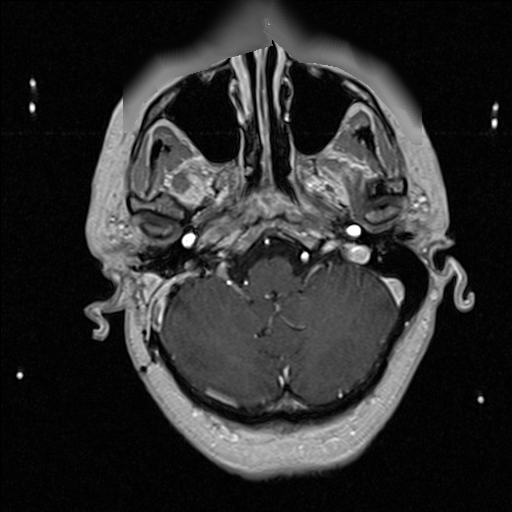
Stereotactic planning MRI (1.5 T), axial, 60-year-old female patient. Standard radiological display.
Contrast-enhanced T1-weighted 3D gradient-echo, slice 27 of 120 (counted upward, 1.5 mm apart).
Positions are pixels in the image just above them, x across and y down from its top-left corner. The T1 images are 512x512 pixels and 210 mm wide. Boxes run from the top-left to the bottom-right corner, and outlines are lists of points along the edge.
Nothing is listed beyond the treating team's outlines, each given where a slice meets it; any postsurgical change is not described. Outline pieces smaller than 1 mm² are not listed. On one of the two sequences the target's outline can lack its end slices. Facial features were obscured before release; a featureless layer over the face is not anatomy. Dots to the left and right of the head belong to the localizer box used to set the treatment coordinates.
Right vestibular schwannoma: box x1=218, y1=262, x2=226, y2=276. Longest in-plane diameter 5.9 mm, perpendicular width 3.2 mm. It enhances and is brighter than brain. This slice clips the lower edge of the tumor.
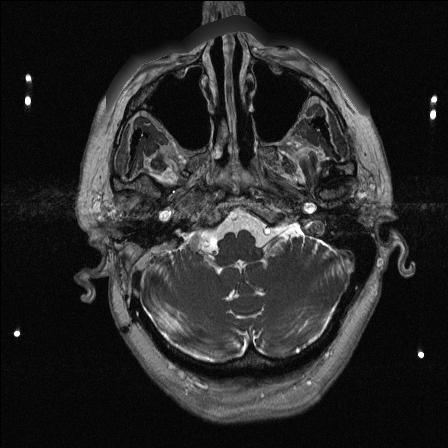
The matching high-resolution T2-weighted (CISS) slice (16 of 80).
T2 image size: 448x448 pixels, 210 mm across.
The tumor on this image: box x1=190, y1=235, x2=199, y2=249. Longest in-plane diameter 6.6 mm, perpendicular width 4 mm.
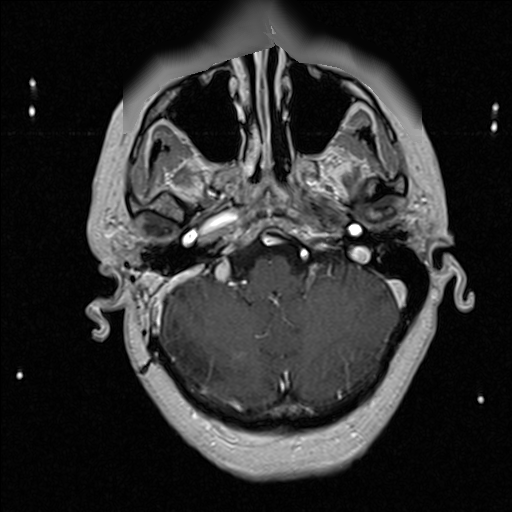
Slice 28 of 120, contrast-enhanced T1-weighted 3D gradient-echo.
The tumor on this image: outline (x=225, y=262), (x=230, y=265), (x=229, y=274), (x=224, y=282), (x=218, y=280), (x=215, y=275), (x=215, y=270), (x=217, y=267), (x=221, y=263). Longest in-plane diameter 8.2 mm, perpendicular width 5.7 mm. The lesion enhances fairly homogeneously.
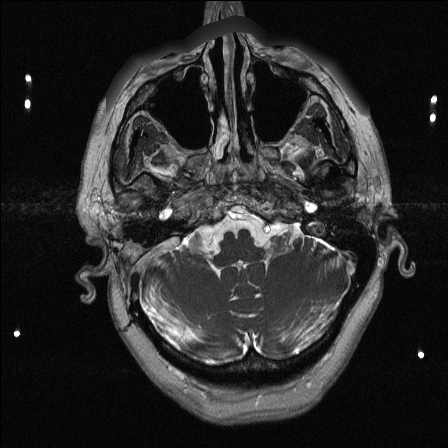
The matching high-resolution T2-weighted (CISS) slice (17 of 80).
The tumor on this image: outline (x=201, y=236), (x=201, y=245), (x=199, y=251), (x=195, y=253), (x=190, y=251), (x=188, y=247), (x=189, y=240), (x=196, y=233), (x=198, y=234). Longest in-plane diameter 9.2 mm, perpendicular width 6.3 mm. Compared with the bright fluid it appears gray.
These levels pass through the lower part of the tumor, which is 20 mm tall in all.